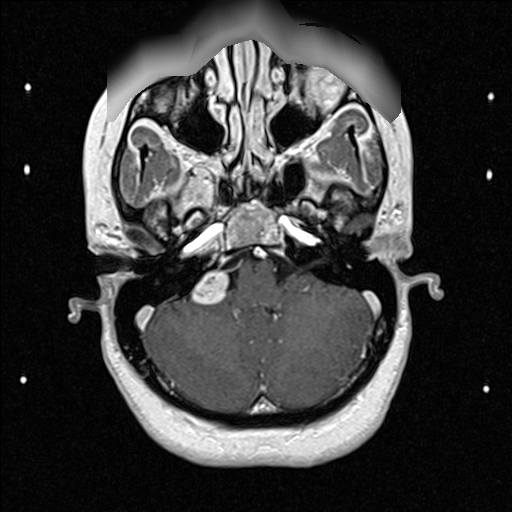
Axial MRI of the head at 1.5 T in a 38-year-old female patient, acquired for Gamma Knife radiosurgery planning. The patient's right is on the left of the image.
Post-gadolinium T1-weighted image, slice 37/120 from the bottom; slice spacing 1.5 mm.
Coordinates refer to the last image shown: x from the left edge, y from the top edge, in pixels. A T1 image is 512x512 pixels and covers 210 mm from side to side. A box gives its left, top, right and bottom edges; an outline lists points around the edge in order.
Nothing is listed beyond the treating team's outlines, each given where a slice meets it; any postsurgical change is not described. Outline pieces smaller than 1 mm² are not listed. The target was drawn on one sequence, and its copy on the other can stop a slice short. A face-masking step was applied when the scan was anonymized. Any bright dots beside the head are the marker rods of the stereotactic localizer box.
There is a right-sided vestibular schwannoma (acoustic neuroma), box {"left": 192, "top": 271, "right": 228, "bottom": 305}. Longest in-plane diameter 18 mm, perpendicular width 12 mm. It is bright after contrast.
This level passes through the lower part of a right vestibular schwannoma (acoustic neuroma) that spans 16 mm from bottom to top.